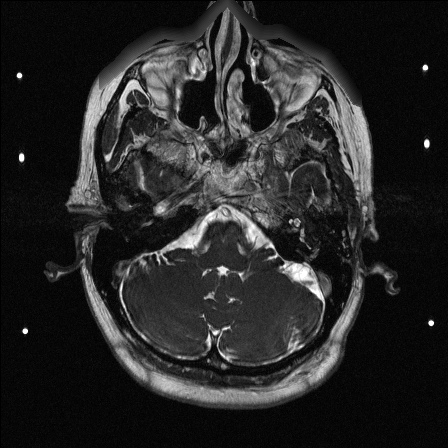
MRI through the posterior fossa, axial plane, 1.5 T. 63-year-old woman; planning study for stereotactic radiosurgery. Anterior is up and the patient's left is on the viewer's right.
CISS, slice 22 of 80 (counted upward, 1.5 mm apart).
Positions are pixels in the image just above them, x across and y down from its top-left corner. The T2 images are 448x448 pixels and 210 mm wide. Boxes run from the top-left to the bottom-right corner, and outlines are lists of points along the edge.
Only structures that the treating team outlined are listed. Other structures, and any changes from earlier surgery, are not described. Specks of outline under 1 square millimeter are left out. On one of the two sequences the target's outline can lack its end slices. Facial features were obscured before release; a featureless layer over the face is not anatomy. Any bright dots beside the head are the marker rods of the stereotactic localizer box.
On the patient's right side there is a vestibular schwannoma: box (x1=173 y1=236 x2=186 y2=249). Longest in-plane diameter 6.7 mm, perpendicular width 5.3 mm.
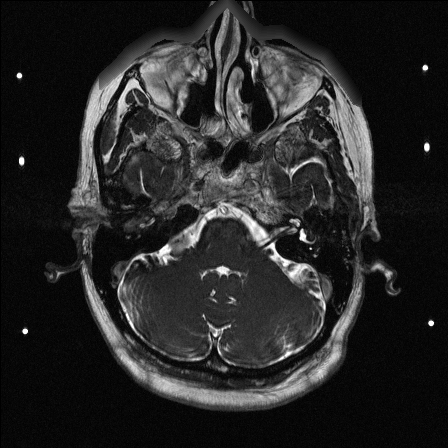
CISS, one slice higher (23/80).
Schwannoma, box (x1=168 y1=232 x2=190 y2=254). Longest in-plane diameter 11 mm, perpendicular width 9.4 mm. Its signal is lower than that of CSF on this sequence.
These levels pass through the lower part of a right vestibular schwannoma that spans 14 mm from bottom to top.